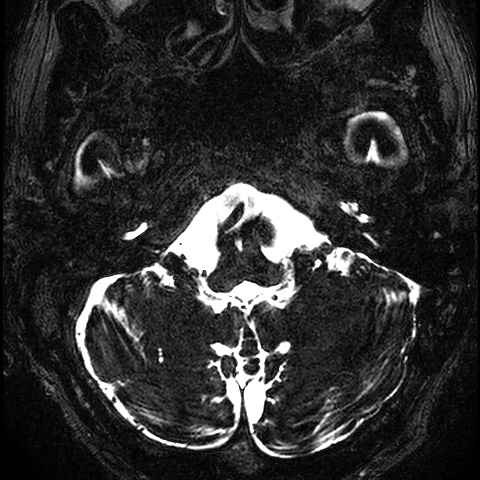
Axial 3 T MRI through the temporal bones and posterior fossa of a man; standard radiological display.
Heavily T2-weighted image, slice 15/40 from the bottom; slice spacing 0.5 mm.
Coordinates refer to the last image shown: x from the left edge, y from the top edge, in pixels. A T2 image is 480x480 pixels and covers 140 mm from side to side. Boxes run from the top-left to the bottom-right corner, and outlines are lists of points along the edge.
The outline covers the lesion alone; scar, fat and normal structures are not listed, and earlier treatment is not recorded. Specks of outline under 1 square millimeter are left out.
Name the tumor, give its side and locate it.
There is a left-sided acoustic neuroma (vestibular schwannoma), box x1=315, y1=217, x2=331, y2=232. Longest in-plane diameter 5 mm, perpendicular width 4.8 mm. The tumor's outline begins on this slice and continues upward.
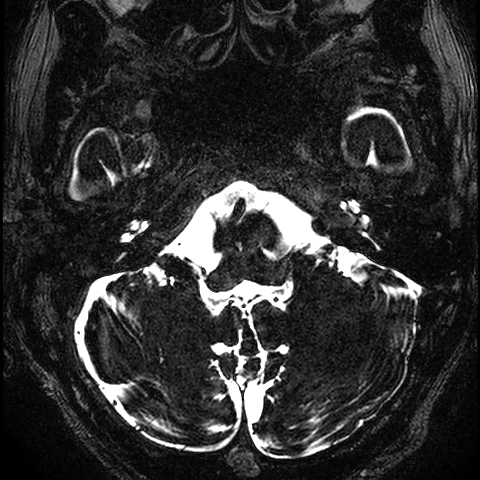
Slice 17 of 40.
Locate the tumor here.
Tumor: outline (x=312, y=220), (x=312, y=225), (x=314, y=227), (x=314, y=231), (x=316, y=231), (x=320, y=235), (x=329, y=235), (x=334, y=231), (x=342, y=230), (x=350, y=226), (x=352, y=219), (x=346, y=214), (x=330, y=214), (x=330, y=215), (x=326, y=215), (x=323, y=217), (x=314, y=217). Longest in-plane diameter 12 mm, perpendicular width 6 mm. Its signal is lower than that of CSF on this sequence.
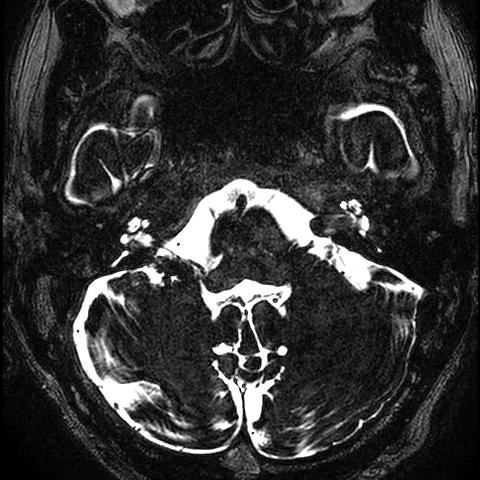
Slice 19 of 40.
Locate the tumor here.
Tumor: outline (x=352, y=217), (x=346, y=214), (x=336, y=214), (x=331, y=216), (x=325, y=216), (x=322, y=219), (x=318, y=217), (x=314, y=217), (x=313, y=220), (x=310, y=222), (x=310, y=226), (x=313, y=233), (x=317, y=236), (x=330, y=236), (x=334, y=234), (x=340, y=234), (x=348, y=230), (x=353, y=224). Longest in-plane diameter 13 mm, perpendicular width 6.1 mm.
These levels pass through the lower part of the tumor, which is 8 mm tall in all.